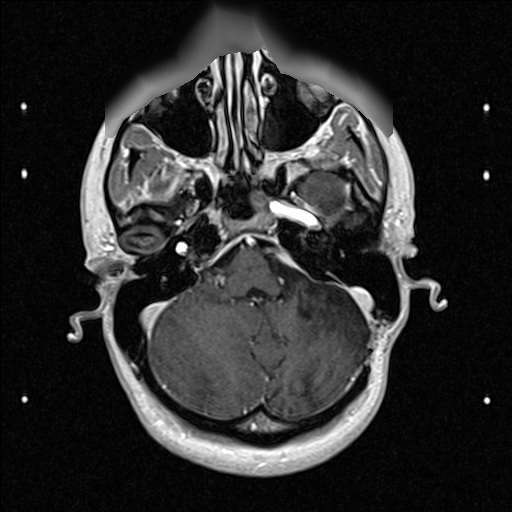
Axial MRI of the head at 1.5 T in a 27-year-old woman, acquired for Gamma Knife radiosurgery planning. The patient's right is on the left of the image.
Contrast-enhanced T1-weighted image, slice 40/120 from the bottom; slice spacing 1.5 mm.
FINDINGS:
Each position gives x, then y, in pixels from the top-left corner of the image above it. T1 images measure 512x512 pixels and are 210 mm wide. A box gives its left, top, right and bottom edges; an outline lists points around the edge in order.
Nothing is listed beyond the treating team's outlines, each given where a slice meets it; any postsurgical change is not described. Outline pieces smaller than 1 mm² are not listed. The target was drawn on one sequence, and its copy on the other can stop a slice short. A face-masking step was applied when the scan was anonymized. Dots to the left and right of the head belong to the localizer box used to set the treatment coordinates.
On the patient's left side there is an acoustic neuroma (vestibular schwannoma): outline [277,254], [280,253], [281,249], [283,249], [297,264], [295,268], [284,263], [277,256]. Longest in-plane diameter 9.5 mm, perpendicular width 4.3 mm. It is bright after contrast.
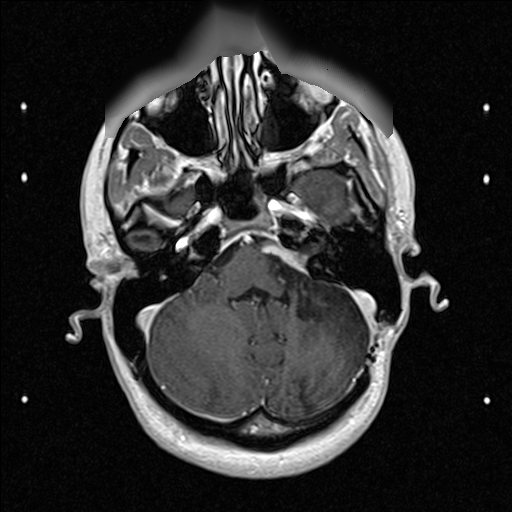
Next slice up, contrast-enhanced T1-weighted (41 of 120).
The tumor on this image: outline [304,273], [290,266], [279,256], [272,253], [263,252], [262,251], [262,248], [267,245], [280,245], [291,252], [305,255], [307,257], [303,267], [305,270]. Longest in-plane diameter 20 mm, perpendicular width 7.3 mm. The enhancement is patchy, and part of the lesion stays darker.
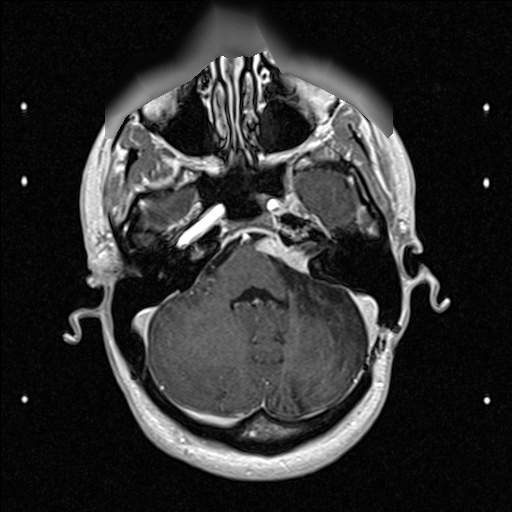
Next slice up, contrast-enhanced T1-weighted (42 of 120).
The tumor on this image: outline [256,245], [259,241], [269,237], [274,238], [274,239], [281,239], [287,247], [294,246], [295,250], [304,252], [304,256], [309,256], [307,265], [308,273], [301,272], [291,267], [280,258], [257,251], [256,249]. Longest in-plane diameter 24 mm, perpendicular width 8.7 mm. The lesion enhances fairly homogeneously.
Impression:
These levels pass through the lower part of the tumor, which is 22 mm tall in all.